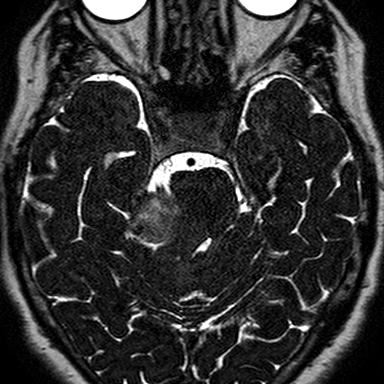
Routine MRI of the internal auditory meatuses and cerebellopontine angles, axial plane, 1.5 T, woman. The patient's left is on the viewer's right.
T2-weighted 3D DRIVE, slice 65 of 90 (counted upward, 0.6 mm apart).
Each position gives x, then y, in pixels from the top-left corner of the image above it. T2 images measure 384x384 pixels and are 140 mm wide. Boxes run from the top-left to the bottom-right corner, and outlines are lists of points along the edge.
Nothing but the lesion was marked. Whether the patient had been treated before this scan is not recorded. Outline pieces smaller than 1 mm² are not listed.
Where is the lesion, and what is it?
Right vestibular schwannoma: box left=128, top=191, right=184, bottom=242. On this slice it is 21 mm along its longest axis and 20 mm across. Compared with the bright fluid it appears gray.
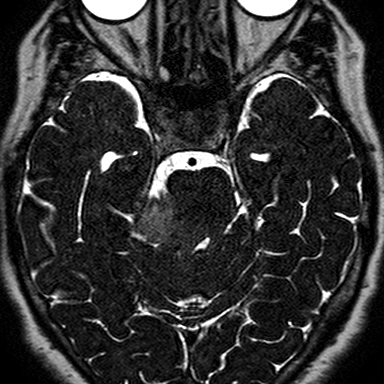
1.2 mm higher: slice 67/90.
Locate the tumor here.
The tumor on this image: box left=136, top=194, right=175, bottom=242. On this slice it is 19 mm along its longest axis and 14 mm across.
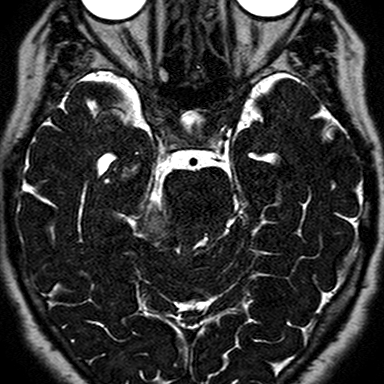
1.2 mm higher: slice 69/90.
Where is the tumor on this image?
The tumor on this image: box left=145, top=211, right=166, bottom=240. On this slice it is 12 mm along its longest axis and 8.4 mm across. It is darker than the cerebrospinal fluid.
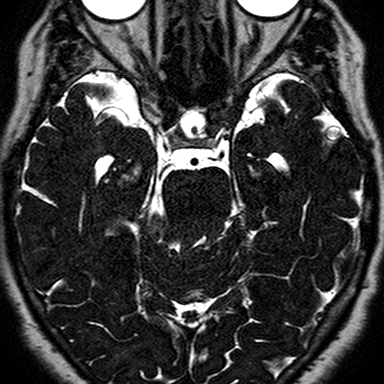
1.2 mm higher: slice 71/90.
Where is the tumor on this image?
The tumor on this image: box left=148, top=215, right=166, bottom=240. On this slice it is 9.3 mm along its longest axis and 7.4 mm across. It is darker than the cerebrospinal fluid.
These levels pass through the upper part of a right vestibular schwannoma that spans 32 mm from bottom to top.